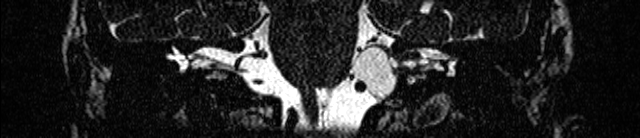
Routine MRI of the internal auditory meatuses and cerebellopontine angles, coronal plane, 1.5 T, male patient. The patient's left is on the viewer's right. These are multiplanar reformats.
Slice 37 of 100, thin-slice T2-weighted (0.4 mm spacing, numbered from anterior to posterior).
FINDINGS:
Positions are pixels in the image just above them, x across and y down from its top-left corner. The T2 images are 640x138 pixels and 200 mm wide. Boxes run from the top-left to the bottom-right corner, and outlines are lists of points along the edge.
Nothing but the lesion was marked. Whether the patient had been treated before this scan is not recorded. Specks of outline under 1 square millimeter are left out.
Left vestibular schwannoma (acoustic neuroma): outline (x=349, y=73), (x=365, y=83), (x=365, y=89), (x=378, y=100), (x=385, y=100), (x=387, y=96), (x=394, y=96), (x=402, y=73), (x=430, y=68), (x=436, y=59), (x=423, y=58), (x=418, y=52), (x=393, y=52), (x=385, y=44), (x=373, y=44), (x=358, y=51), (x=352, y=60). Longest in-plane diameter 28 mm, perpendicular width 18 mm.
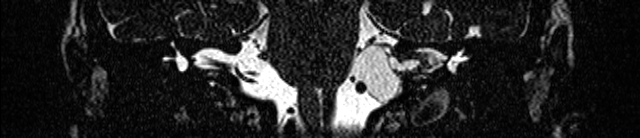
Slice 40 of 100, 1.2 mm further back.
The tumor on this image: box x1=349, y1=44, x2=436, y2=102. Longest in-plane diameter 28 mm, perpendicular width 19 mm.
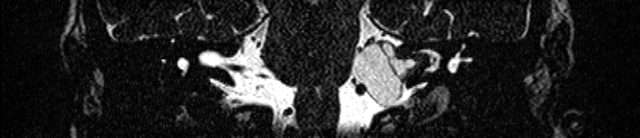
Slice 43 of 100, 1.2 mm further back.
The tumor on this image: box x1=350, y1=41, x2=434, y2=106. Longest in-plane diameter 27 mm, perpendicular width 20 mm.
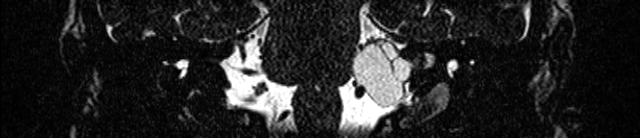
Slice 46 of 100, 1.2 mm further back.
The tumor on this image: box x1=352, y1=39, x2=427, y2=106. Longest in-plane diameter 24 mm, perpendicular width 21 mm.
Summary:
These levels pass through the front part of a left vestibular schwannoma (acoustic neuroma) that spans 29 mm from front to back.